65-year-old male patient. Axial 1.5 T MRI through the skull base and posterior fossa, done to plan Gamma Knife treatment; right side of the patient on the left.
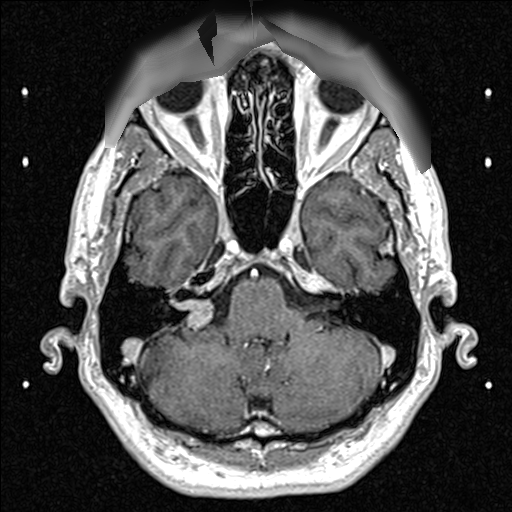
Slice 33 of 120, T1-weighted with contrast (1.5 mm spacing, numbered from below).
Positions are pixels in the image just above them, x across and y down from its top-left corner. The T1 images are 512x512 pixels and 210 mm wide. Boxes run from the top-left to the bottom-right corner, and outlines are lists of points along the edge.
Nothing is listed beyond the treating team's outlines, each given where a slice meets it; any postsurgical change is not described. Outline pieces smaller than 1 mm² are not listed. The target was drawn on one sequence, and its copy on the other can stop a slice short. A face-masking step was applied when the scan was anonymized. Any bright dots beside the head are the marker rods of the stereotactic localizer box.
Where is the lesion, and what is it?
On the patient's right side there is a vestibular schwannoma (acoustic neuroma): box x1=174, y1=299, x2=214, y2=331. Longest in-plane diameter 16 mm, perpendicular width 13 mm. It enhances strongly and fairly evenly.
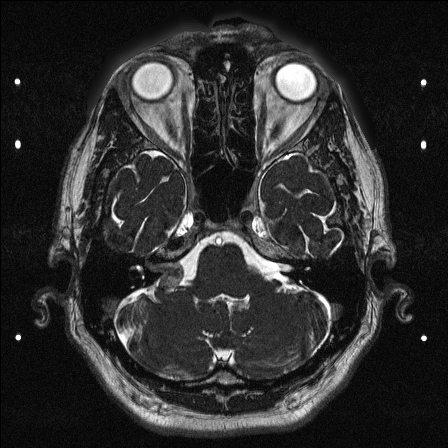
High-resolution T2-weighted (CISS) image at about the same level (slice 23 of 80).
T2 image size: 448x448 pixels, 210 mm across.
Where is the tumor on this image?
Schwannoma, box x1=149, y1=262, x2=183, y2=293. Longest in-plane diameter 16 mm, perpendicular width 15 mm. Compared with the bright fluid it appears gray.
This level passes through the lower part of a right vestibular schwannoma (acoustic neuroma) that spans 18 mm from bottom to top.